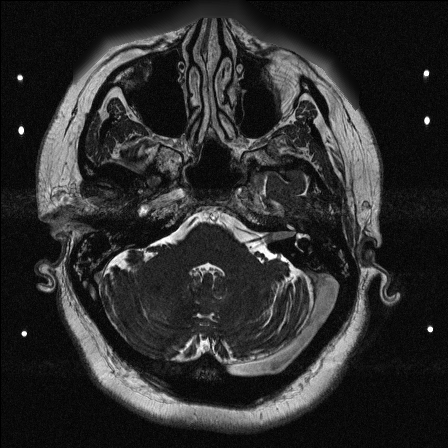
54-year-old woman. Axial 1.5 T MRI through the skull base and posterior fossa, done to plan Gamma Knife treatment; right side of the patient on the left.
Thin-slice T2-weighted CISS image, slice 36/80 from the bottom; slice spacing 1 mm.
FINDINGS:
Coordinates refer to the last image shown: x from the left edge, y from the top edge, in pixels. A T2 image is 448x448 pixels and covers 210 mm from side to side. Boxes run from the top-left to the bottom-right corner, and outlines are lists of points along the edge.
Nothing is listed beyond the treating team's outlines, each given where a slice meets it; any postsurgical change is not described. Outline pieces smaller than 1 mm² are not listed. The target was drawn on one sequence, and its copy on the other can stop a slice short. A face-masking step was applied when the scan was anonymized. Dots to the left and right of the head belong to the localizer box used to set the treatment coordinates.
On the patient's left side there is an acoustic neuroma (vestibular schwannoma): box {"x1": 273, "y1": 231, "x2": 294, "y2": 239}. Longest in-plane diameter 10 mm, perpendicular width 3.8 mm. It is darker than the cerebrospinal fluid.
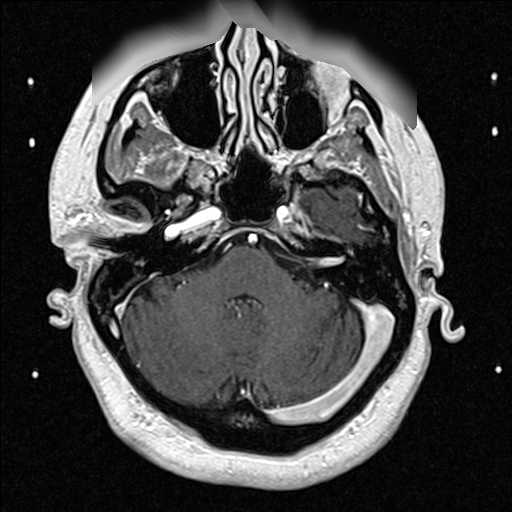
T1-weighted with contrast image at about the same level (slice 41 of 160).
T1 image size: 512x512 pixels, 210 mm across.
The tumor on this image: box {"x1": 319, "y1": 257, "x2": 344, "y2": 266}. Longest in-plane diameter 10 mm, perpendicular width 3.8 mm. Enhancement is strong and mostly uniform.
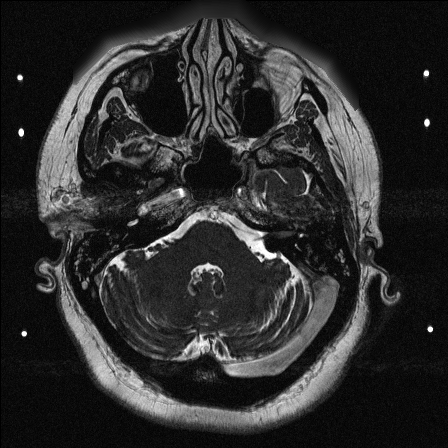
Next slice up, thin-slice T2-weighted CISS (37 of 80).
The tumor on this image: box {"x1": 278, "y1": 231, "x2": 291, "y2": 237}. Longest in-plane diameter 6.3 mm, perpendicular width 2.6 mm.
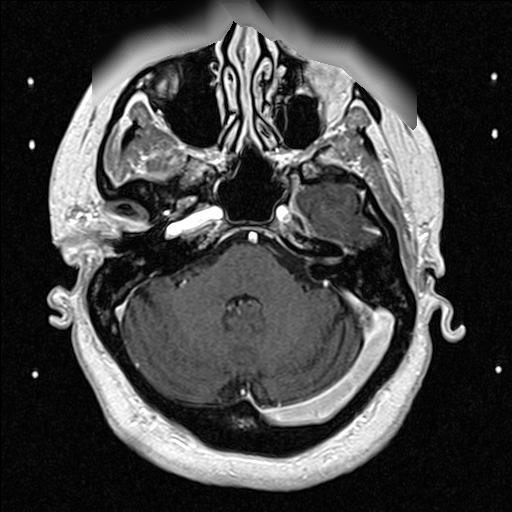
T1-weighted with contrast image at about the same level (slice 42 of 160).
The tumor on this image: box {"x1": 325, "y1": 258, "x2": 339, "y2": 264}. Longest in-plane diameter 5.8 mm, perpendicular width 2.5 mm. The tumor's outline ends on this slice.
Impression:
Left acoustic neuroma (vestibular schwannoma), 10 x 3.8 mm at its widest on T1, 5 mm craniocaudally; volume 0.09 cm³.